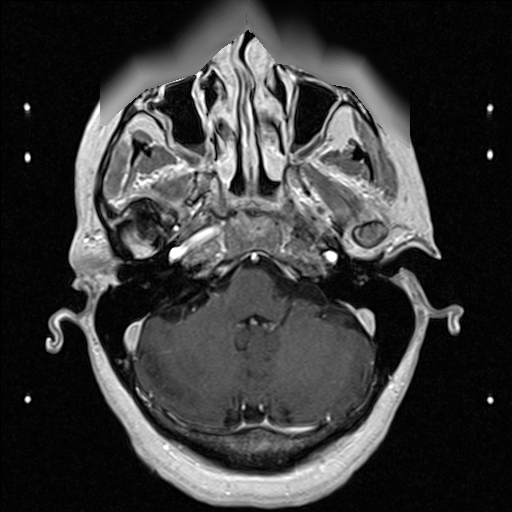
Stereotactic planning MRI (1.5 T), axial, 58-year-old woman. Standard radiological display.
Contrast-enhanced T1-weighted image, slice 35/120 from the bottom; slice spacing 1.5 mm.
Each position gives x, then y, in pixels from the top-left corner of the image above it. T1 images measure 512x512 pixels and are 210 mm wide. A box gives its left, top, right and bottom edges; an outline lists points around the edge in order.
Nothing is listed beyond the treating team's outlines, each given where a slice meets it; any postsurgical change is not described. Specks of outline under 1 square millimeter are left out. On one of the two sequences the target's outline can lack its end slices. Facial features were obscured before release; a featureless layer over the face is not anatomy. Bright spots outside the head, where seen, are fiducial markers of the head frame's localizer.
Cochlea on the right, box {"x1": 162, "y1": 270, "x2": 172, "y2": 277}.
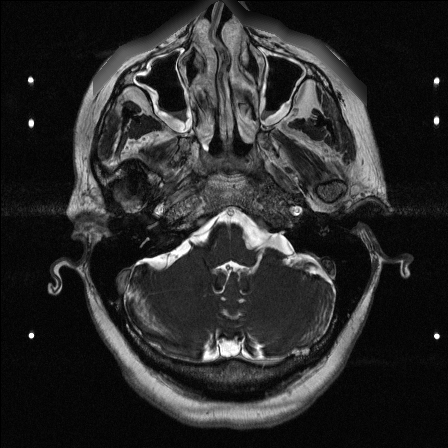
Thin-slice T2-weighted CISS image at about the same level (slice 24 of 80).
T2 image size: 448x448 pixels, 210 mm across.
Cochlea on the right, box {"x1": 148, "y1": 222, "x2": 157, "y2": 229}.
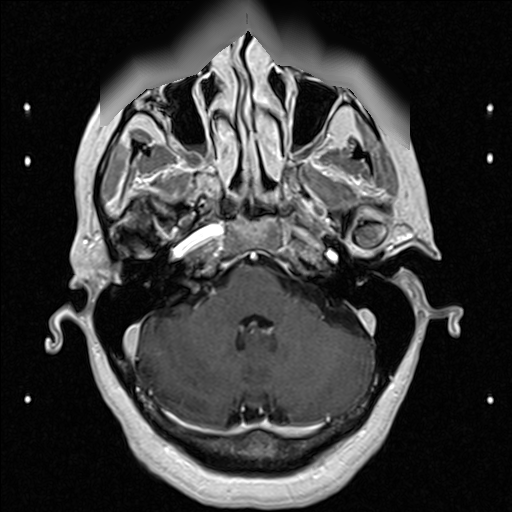
Slice 36 of 120, contrast-enhanced T1-weighted.
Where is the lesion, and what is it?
On the patient's right side there is a vestibular schwannoma: box {"x1": 193, "y1": 286, "x2": 199, "y2": 291}. Longest in-plane diameter 2.3 mm, perpendicular width 2.2 mm. The lesion enhances. This slice clips the lower edge of the tumor.
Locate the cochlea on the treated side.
Cochlea on the right, 2 parts, box {"x1": 171, "y1": 267, "x2": 175, "y2": 273}; box {"x1": 165, "y1": 269, "x2": 170, "y2": 276}.
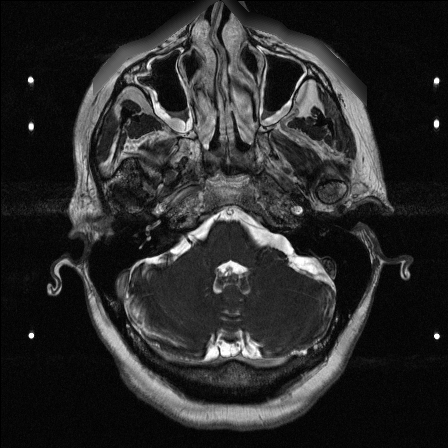
Thin-slice T2-weighted CISS image at about the same level (slice 25 of 80).
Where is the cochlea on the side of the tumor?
Cochlea on the right, box {"x1": 152, "y1": 220, "x2": 161, "y2": 228}.
These levels pass through the lower part of a right vestibular schwannoma that spans 7.5 mm from bottom to top.
At their closest over all slices, the outlines of the tumor and the cochlea are 3.2 mm apart.